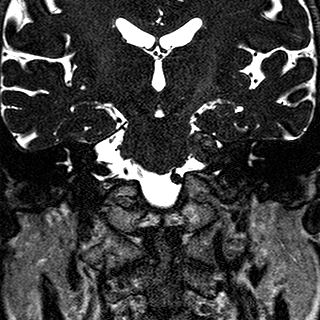
Routine MRI of the internal auditory meatuses and cerebellopontine angles, coronal plane, 1.5 T, female patient. The patient's left is on the viewer's right.
Slice 47 of 80, T2-weighted 3D DRIVE (0.6 mm spacing, numbered from anterior to posterior).
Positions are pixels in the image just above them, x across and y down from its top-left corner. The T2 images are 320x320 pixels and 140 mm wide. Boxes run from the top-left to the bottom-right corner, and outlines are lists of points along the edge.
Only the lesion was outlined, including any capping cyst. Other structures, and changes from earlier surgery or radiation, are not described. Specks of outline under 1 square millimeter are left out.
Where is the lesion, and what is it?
There is a left-sided acoustic neuroma (vestibular schwannoma), outline [191,136], [190,148], [195,158], [200,162], [221,164], [223,162], [234,161], [236,158], [229,155], [229,153], [219,152], [220,148], [217,148], [215,139], [205,134], [204,131], [198,131]. On this slice it is 22 mm along its longest axis and 13 mm across. It is darker than the cerebrospinal fluid.
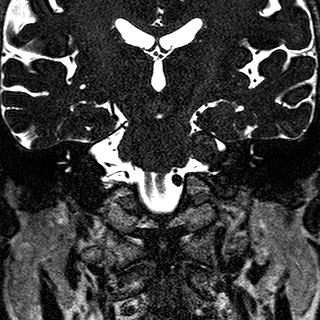
1.2 mm further back: slice 49/80.
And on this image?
Schwannoma, outline [191,136], [189,143], [191,144], [190,148], [193,155], [199,162], [214,165], [222,162], [234,161], [234,157], [222,156], [221,153], [218,153], [218,149], [216,149], [216,142], [212,135], [206,134], [205,131], [197,131]. On this slice it is 22 mm along its longest axis and 13 mm across. It is darker than the cerebrospinal fluid.
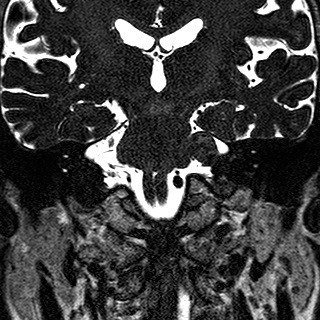
1.2 mm further back: slice 51/80.
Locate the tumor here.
Schwannoma, outline [193,134], [189,144], [191,144], [190,148], [193,150], [193,155], [195,155], [195,158], [199,162], [214,165], [219,162], [231,161], [230,157], [218,156], [215,141], [210,135], [207,135], [203,131]. On this slice it is 20 mm along its longest axis and 12 mm across. Its signal is lower than that of CSF on this sequence.
These levels pass through the middle part of the tumor, which measures 16 mm from front to back in all.